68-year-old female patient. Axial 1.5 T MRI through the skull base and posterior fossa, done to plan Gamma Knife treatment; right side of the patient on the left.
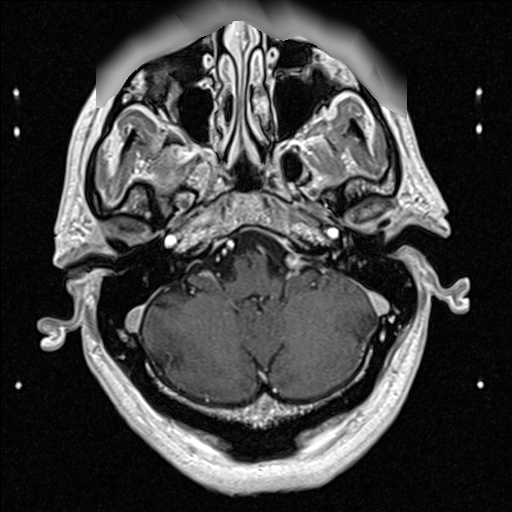
Contrast-enhanced T1-weighted 3D gradient-echo, slice 35 of 120 (counted upward, 1.5 mm apart).
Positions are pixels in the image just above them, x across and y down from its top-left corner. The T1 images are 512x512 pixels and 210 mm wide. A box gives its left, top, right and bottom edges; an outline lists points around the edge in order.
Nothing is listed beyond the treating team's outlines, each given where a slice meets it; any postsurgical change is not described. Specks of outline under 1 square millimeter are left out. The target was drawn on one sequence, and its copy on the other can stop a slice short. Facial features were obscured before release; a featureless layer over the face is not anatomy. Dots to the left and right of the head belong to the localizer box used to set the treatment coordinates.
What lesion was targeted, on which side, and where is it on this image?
Vestibular schwannoma (acoustic neuroma) on the left, box [286, 254, 300, 269]. On this slice it is 6.4 mm along its longest axis and 5.3 mm across. It enhances and is brighter than brain. This is the lowest slice with a tumor outline.
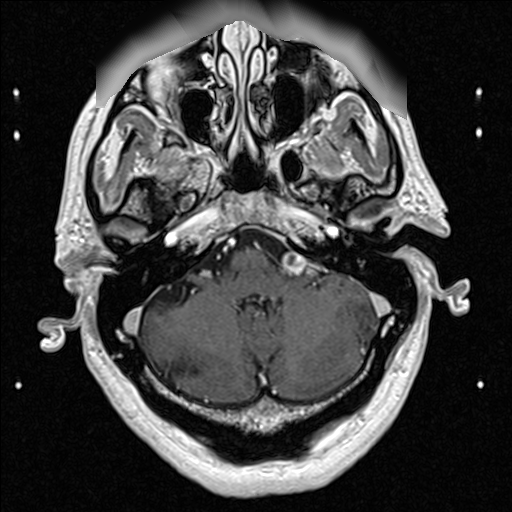
Slice 36 of 120, contrast-enhanced T1-weighted 3D gradient-echo.
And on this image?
Tumor: box [282, 252, 307, 276]. On this slice it is 10 mm along its longest axis and 10 mm across. Enhancement is heterogeneous, with some poorly enhancing parts.
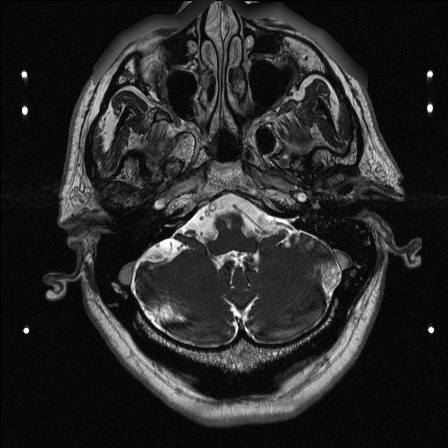
The matching high-resolution T2-weighted (CISS) slice (26 of 80).
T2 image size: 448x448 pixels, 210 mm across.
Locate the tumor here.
Tumor: box [259, 215, 277, 232]. On this slice it is 8.6 mm along its longest axis and 8.2 mm across.
These levels pass through the lower part of a left vestibular schwannoma (acoustic neuroma) that spans 18 mm from bottom to top.